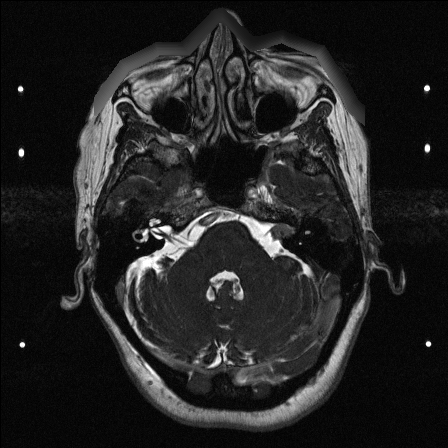
Axial MRI of the head at 1.5 T in a 57-year-old woman, acquired for Gamma Knife radiosurgery planning. The patient's right is on the left of the image.
Heavily T2-weighted 3D CISS image, slice 29/80 from the bottom; slice spacing 1.5 mm.
FINDINGS:
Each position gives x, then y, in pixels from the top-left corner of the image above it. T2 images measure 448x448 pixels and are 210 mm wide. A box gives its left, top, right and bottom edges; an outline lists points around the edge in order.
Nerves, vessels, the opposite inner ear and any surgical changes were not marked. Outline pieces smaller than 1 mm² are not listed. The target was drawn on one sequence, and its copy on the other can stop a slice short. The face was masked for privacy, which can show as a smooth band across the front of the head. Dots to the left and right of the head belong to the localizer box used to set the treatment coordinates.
Left vestibular schwannoma: outline (287,232), (285,236), (278,239), (274,238), (271,233), (271,229), (276,225), (283,227), (286,229). On this slice it is 7.6 mm along its longest axis and 6.6 mm across. Compared with the bright fluid it appears gray.
Impression:
This level passes through the upper part of a left vestibular schwannoma that spans 7.5 mm from bottom to top.